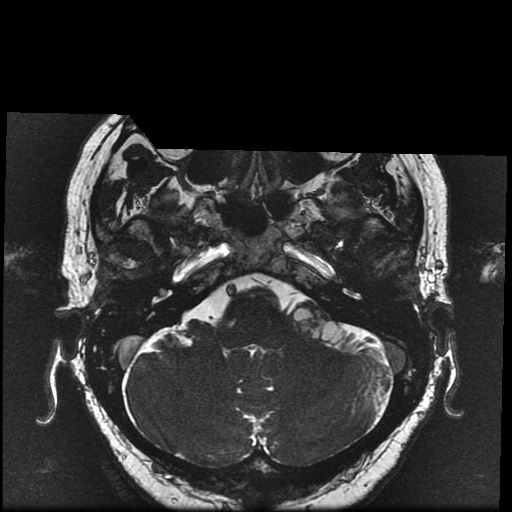
Axial 1.5 T MRI through the temporal bones and posterior fossa of a woman; standard radiological display.
Slice 20 of 64, high-resolution T2-weighted (FIESTA) (0.5 mm spacing, numbered from below).
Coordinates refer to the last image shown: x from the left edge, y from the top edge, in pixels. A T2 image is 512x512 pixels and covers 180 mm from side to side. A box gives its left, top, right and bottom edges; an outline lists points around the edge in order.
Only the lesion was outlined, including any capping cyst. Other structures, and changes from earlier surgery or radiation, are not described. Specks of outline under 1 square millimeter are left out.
There is a left-sided vestibular schwannoma, outline (x=290, y=312), (x=289, y=323), (x=293, y=331), (x=311, y=343), (x=326, y=347), (x=333, y=346), (x=334, y=344), (x=341, y=343), (x=347, y=335), (x=339, y=321), (x=336, y=321), (x=312, y=299), (x=298, y=303). Longest in-plane diameter 22 mm, perpendicular width 14 mm. It is darker than the cerebrospinal fluid.
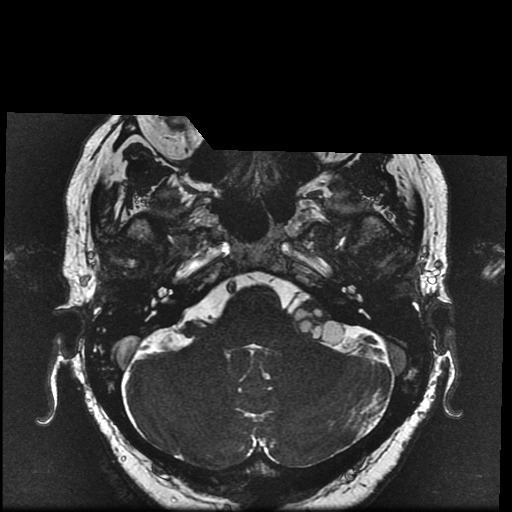
Slice 22 of 64.
Tumor: outline (x=300, y=303), (x=293, y=311), (x=295, y=330), (x=297, y=333), (x=305, y=338), (x=327, y=346), (x=338, y=346), (x=345, y=332), (x=344, y=324), (x=332, y=318), (x=314, y=300), (x=306, y=300). Longest in-plane diameter 20 mm, perpendicular width 13 mm.
These levels pass through the lower part of a left vestibular schwannoma that spans 23 mm from bottom to top.